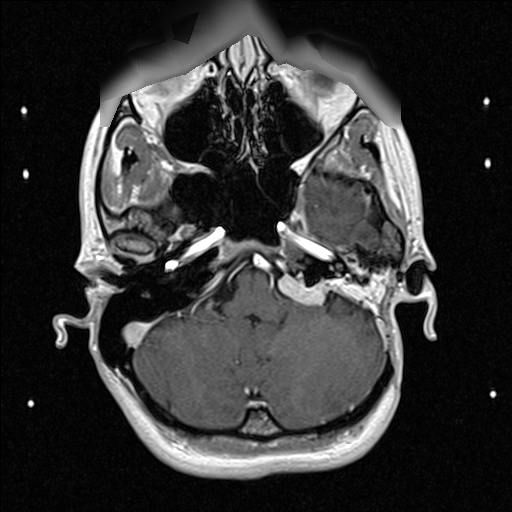
MRI through the posterior fossa, axial plane, 1.5 T. 31-year-old woman; planning study for stereotactic radiosurgery. Anterior is up and the patient's left is on the viewer's right.
T1-weighted with contrast, slice 32 of 120 (counted upward, 1.5 mm apart).
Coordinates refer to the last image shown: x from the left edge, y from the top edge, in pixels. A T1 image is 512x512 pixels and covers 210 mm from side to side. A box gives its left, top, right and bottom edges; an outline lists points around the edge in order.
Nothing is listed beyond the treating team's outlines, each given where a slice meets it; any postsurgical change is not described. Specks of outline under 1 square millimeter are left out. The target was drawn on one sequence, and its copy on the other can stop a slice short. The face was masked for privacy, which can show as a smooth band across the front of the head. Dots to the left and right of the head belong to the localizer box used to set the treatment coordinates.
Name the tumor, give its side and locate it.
Acoustic neuroma (vestibular schwannoma) on the left, box (x1=278 y1=274 x2=333 y2=305). It measures 22 x 12 mm on this slice (longest diameter and the width at right angles to it). It enhances strongly and fairly evenly.
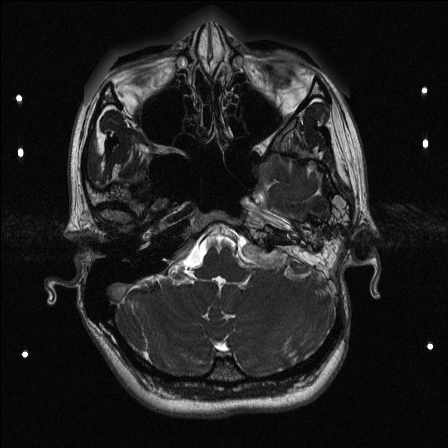
Nearly the same level, CISS, slice 23/80.
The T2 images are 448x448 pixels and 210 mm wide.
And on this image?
Schwannoma, box (x1=242 y1=242 x2=288 y2=268). It measures 22 x 11 mm on this slice (longest diameter and the width at right angles to it). Its signal is lower than that of CSF on this sequence.
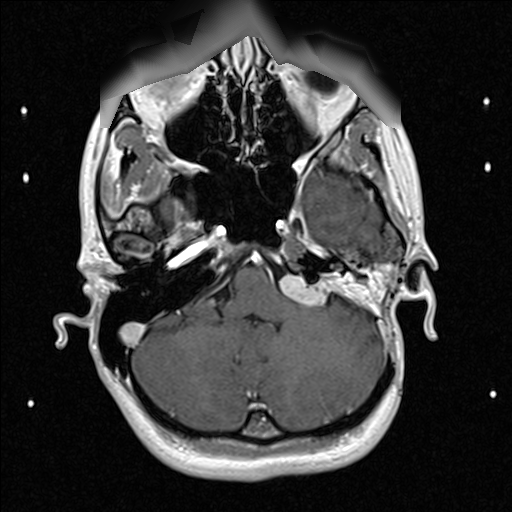
T1-weighted with contrast, one slice higher (33/120).
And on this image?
Schwannoma, box (x1=280 y1=275 x2=333 y2=306). It measures 22 x 12 mm on this slice (longest diameter and the width at right angles to it). It enhances and is brighter than brain.
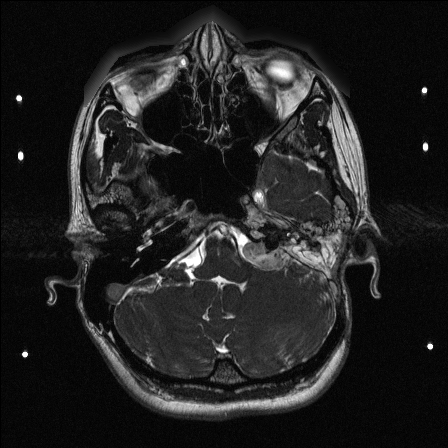
Nearly the same level, CISS, slice 24/80.
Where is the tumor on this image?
Schwannoma, box (x1=243 y1=242 x2=289 y2=269). It measures 22 x 12 mm on this slice (longest diameter and the width at right angles to it).
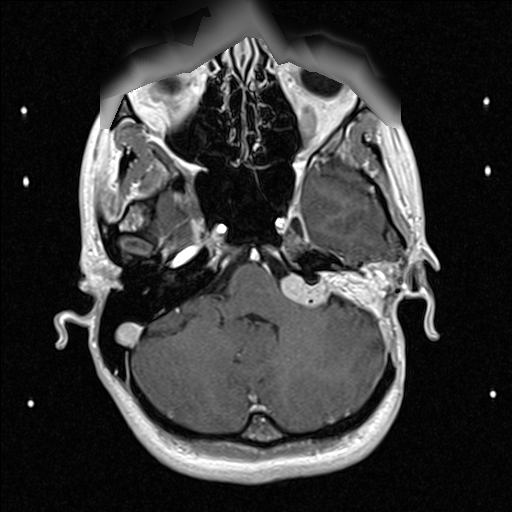
T1-weighted with contrast, one slice higher (34/120).
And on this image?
Schwannoma, box (x1=281 y1=274 x2=330 y2=308). It measures 21 x 13 mm on this slice (longest diameter and the width at right angles to it). It enhances and is brighter than brain.
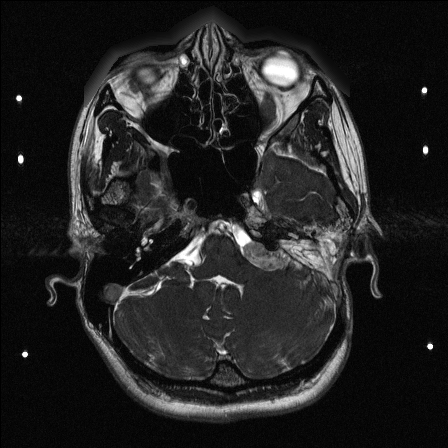
Nearly the same level, CISS, slice 25/80.
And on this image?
Schwannoma, box (x1=244 y1=241 x2=288 y2=271). It measures 21 x 13 mm on this slice (longest diameter and the width at right angles to it). It is darker than the cerebrospinal fluid.
Left acoustic neuroma (vestibular schwannoma), 22 x 12 mm at its widest on T1, 24 mm craniocaudally; volume 3.3 cm³.